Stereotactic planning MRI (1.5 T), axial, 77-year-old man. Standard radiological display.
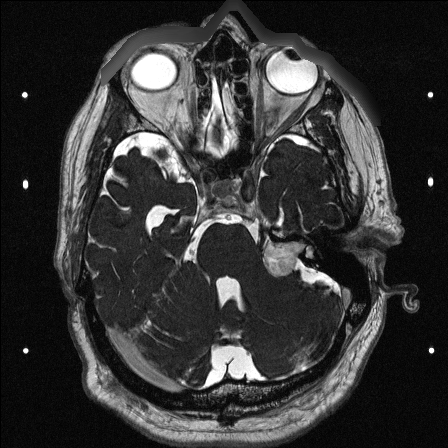
Slice 42 of 80, high-resolution T2-weighted (CISS) (1.5 mm spacing, numbered from below).
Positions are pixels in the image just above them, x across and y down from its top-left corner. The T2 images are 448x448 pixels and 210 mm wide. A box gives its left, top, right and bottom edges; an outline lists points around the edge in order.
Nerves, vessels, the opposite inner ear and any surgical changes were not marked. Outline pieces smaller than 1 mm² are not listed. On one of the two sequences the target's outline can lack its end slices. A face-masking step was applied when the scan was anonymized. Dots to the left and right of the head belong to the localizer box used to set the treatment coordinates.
Vestibular schwannoma (acoustic neuroma) on the left, box x1=264, y1=242, x2=301, y2=276. Longest in-plane diameter 19 mm, perpendicular width 17 mm.
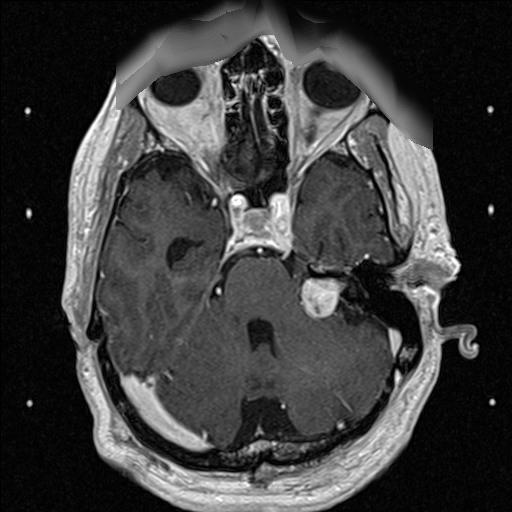
Nearly the same level, post-gadolinium T1-weighted, slice 44/120.
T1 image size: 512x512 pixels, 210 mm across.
Schwannoma, box x1=302, y1=279, x2=343, y2=317. Longest in-plane diameter 19 mm, perpendicular width 17 mm. The lesion enhances.
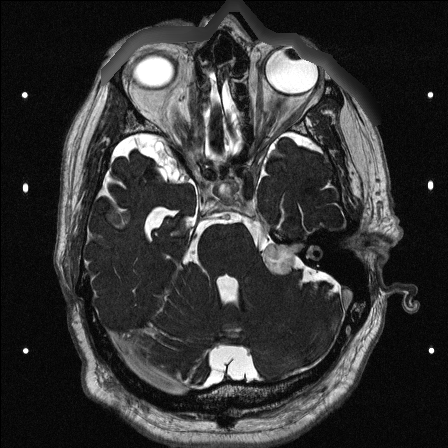
High-resolution T2-weighted (CISS), one slice higher (43/80).
Schwannoma, box x1=265, y1=244, x2=295, y2=275. Longest in-plane diameter 16 mm, perpendicular width 15 mm.
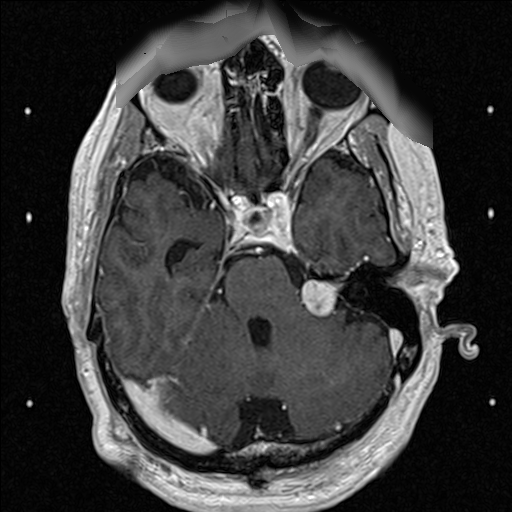
Nearly the same level, post-gadolinium T1-weighted, slice 45/120.
Schwannoma, box x1=302, y1=280, x2=337, y2=316. Longest in-plane diameter 16 mm, perpendicular width 15 mm.
Left vestibular schwannoma (acoustic neuroma), 19 x 17 mm at its widest on T1, 15 mm craniocaudally; volume 1.9 cm³.